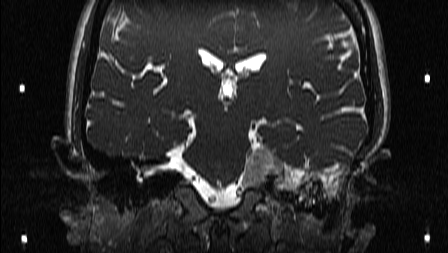
Stereotactic planning MRI (1.5 T), 31-year-old female patient, reformatted in the coronal plane from axial slices. Superior is up; the patient's left is on the viewer's right.
High-resolution T2-weighted (CISS), coronal plane 1 of 3, front to back.
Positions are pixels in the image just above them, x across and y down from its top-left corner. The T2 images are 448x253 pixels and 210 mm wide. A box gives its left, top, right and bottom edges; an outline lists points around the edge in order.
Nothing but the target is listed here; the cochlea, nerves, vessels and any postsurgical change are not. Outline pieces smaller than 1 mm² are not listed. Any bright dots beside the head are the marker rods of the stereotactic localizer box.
Vestibular schwannoma on the left, box left=242, top=146, right=285, bottom=187. It measures 20 mm from side to side and 19 mm from top to bottom in this plane. Its signal is lower than that of CSF on this sequence.
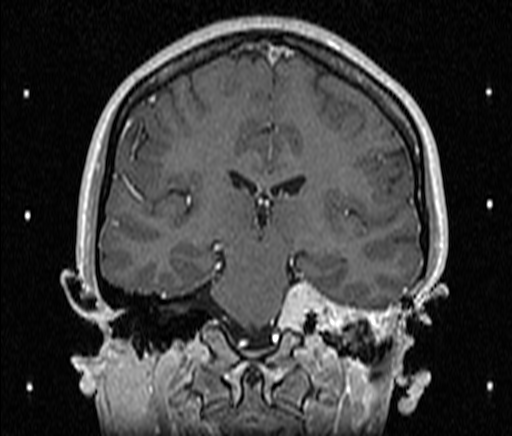
Contrast-enhanced T1-weighted, same coronal plane.
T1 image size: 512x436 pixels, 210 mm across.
The tumor on this image: box left=279, top=281, right=328, bottom=328. It measures 20 mm from side to side and 19 mm from top to bottom in this plane. It enhances and is brighter than brain.
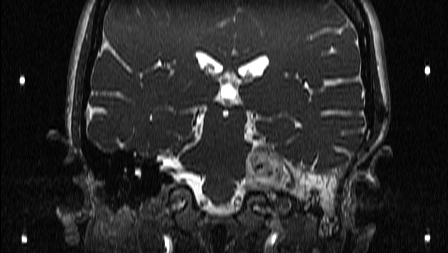
High-resolution T2-weighted (CISS), coronal plane 2 of 3, front to back.
The tumor on this image: box left=244, top=142, right=287, bottom=191. It measures 20 mm from side to side and 23 mm from top to bottom in this plane. Compared with the bright fluid it appears gray.
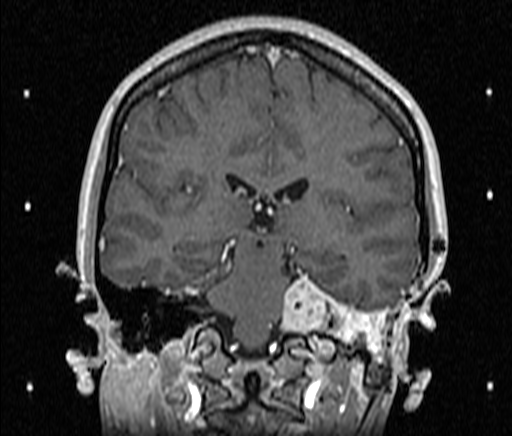
Contrast-enhanced T1-weighted, same coronal plane.
The tumor on this image: box left=281, top=277, right=330, bottom=332. It measures 20 mm from side to side and 23 mm from top to bottom in this plane. It is bright after contrast.
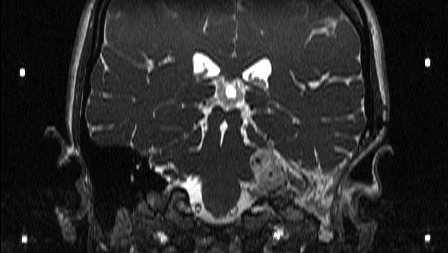
High-resolution T2-weighted (CISS), coronal plane 3 of 3, front to back.
The tumor on this image: box left=250, top=146, right=284, bottom=189. It measures 16 mm from side to side and 20 mm from top to bottom in this plane.
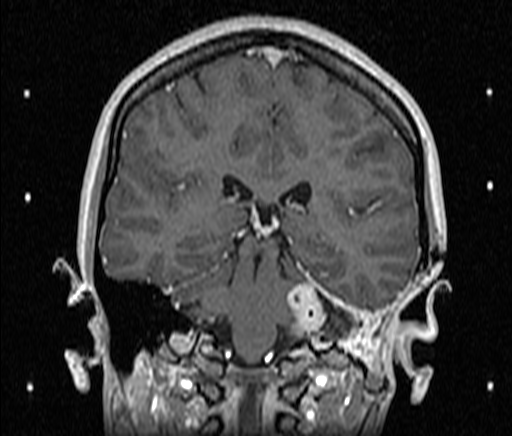
Contrast-enhanced T1-weighted, same coronal plane.
The tumor on this image: box left=287, top=281, right=327, bottom=331. It measures 16 mm from side to side and 21 mm from top to bottom in this plane. It is bright after contrast.
From the outlines on all axial T1 slices, the tumor spans 22 mm from side to side, 16 mm from front to back and 24 mm from bottom to top; its volume is 3.3 cm³.